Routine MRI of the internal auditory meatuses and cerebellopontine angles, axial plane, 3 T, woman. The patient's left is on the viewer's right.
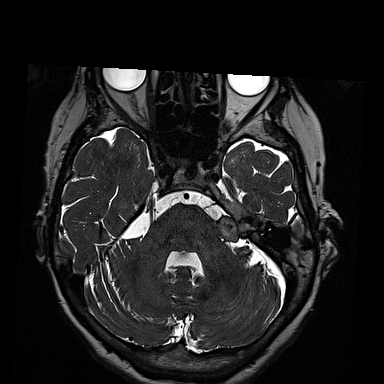
Slice 41 of 60, high-resolution T2-weighted (SPACE) (0.5 mm spacing, numbered from below).
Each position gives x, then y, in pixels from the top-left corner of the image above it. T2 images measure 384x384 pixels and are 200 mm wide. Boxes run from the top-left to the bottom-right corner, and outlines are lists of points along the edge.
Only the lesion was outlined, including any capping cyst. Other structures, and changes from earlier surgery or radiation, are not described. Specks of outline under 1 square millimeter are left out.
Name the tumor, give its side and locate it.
There is a left-sided vestibular schwannoma (acoustic neuroma), box [217, 216, 238, 242]. On this slice it is 16 mm along its longest axis and 10 mm across. Compared with the bright fluid it appears gray.
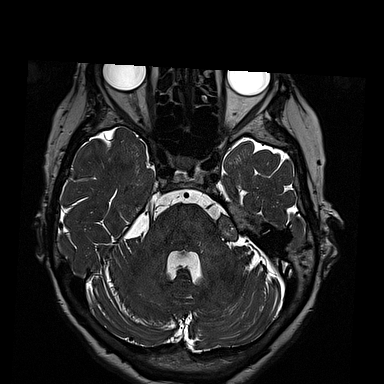
1 mm higher: slice 43/60.
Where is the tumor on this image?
Schwannoma, box [218, 215, 238, 241]. On this slice it is 16 mm along its longest axis and 9.6 mm across.
These levels pass through the upper part of a left vestibular schwannoma (acoustic neuroma) that spans 14 mm from bottom to top.